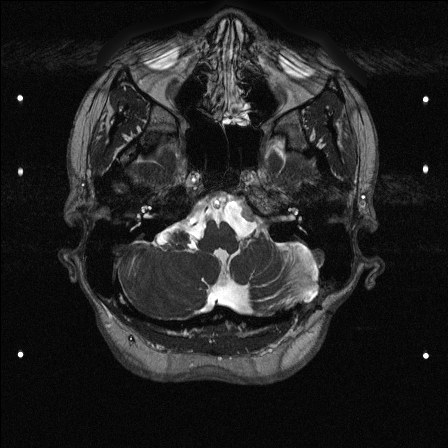
25-year-old female patient. Axial 1.5 T MRI through the skull base and posterior fossa, done to plan Gamma Knife treatment; right side of the patient on the left.
CISS image, slice 14/80 from the bottom; slice spacing 1.5 mm.
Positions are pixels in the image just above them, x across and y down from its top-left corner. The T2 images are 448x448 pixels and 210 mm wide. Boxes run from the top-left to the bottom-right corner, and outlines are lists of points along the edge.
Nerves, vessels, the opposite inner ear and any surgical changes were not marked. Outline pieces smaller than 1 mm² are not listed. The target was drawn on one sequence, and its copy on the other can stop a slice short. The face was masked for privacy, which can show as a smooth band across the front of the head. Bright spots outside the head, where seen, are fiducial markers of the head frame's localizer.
On the patient's left side there is a vestibular schwannoma (acoustic neuroma): outline (264 227), (262 227), (255 222), (248 222), (243 217), (241 214), (243 208), (237 201), (240 197), (245 198), (249 206), (258 220), (261 222), (265 223). It measures 18 x 6.7 mm on this slice (longest diameter and the width at right angles to it). Its signal is lower than that of CSF on this sequence.
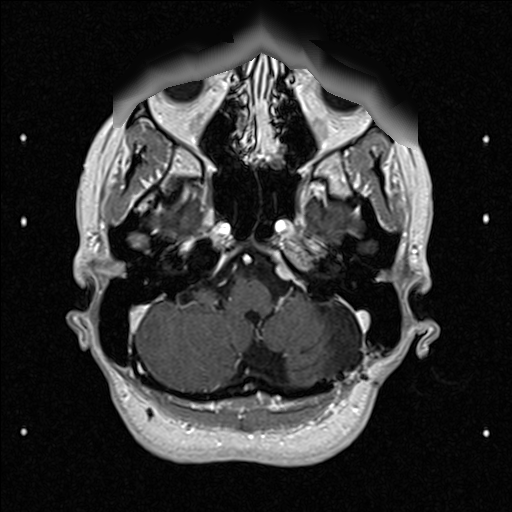
Nearly the same level, post-gadolinium T1-weighted, slice 35/120.
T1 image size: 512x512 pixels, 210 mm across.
The tumor on this image: outline (301 284), (299 285), (291 280), (283 280), (277 274), (276 270), (278 264), (271 254), (274 250), (280 252), (283 261), (288 269), (297 280), (302 281). It measures 18 x 6.6 mm on this slice (longest diameter and the width at right angles to it). The lesion enhances.
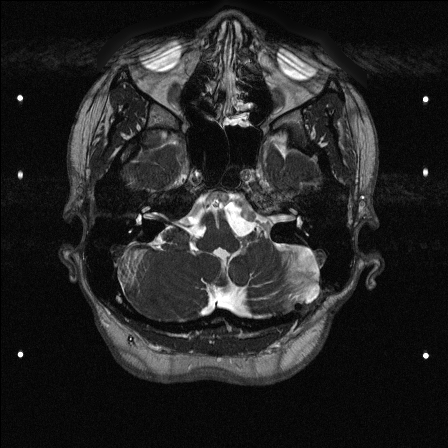
Slice 15 of 80, CISS.
The tumor on this image: outline (269 232), (260 227), (255 222), (248 222), (239 214), (238 208), (234 205), (235 202), (241 199), (247 200), (255 213), (257 219), (263 222), (267 221), (269 222), (270 227). It measures 21 x 7.5 mm on this slice (longest diameter and the width at right angles to it).
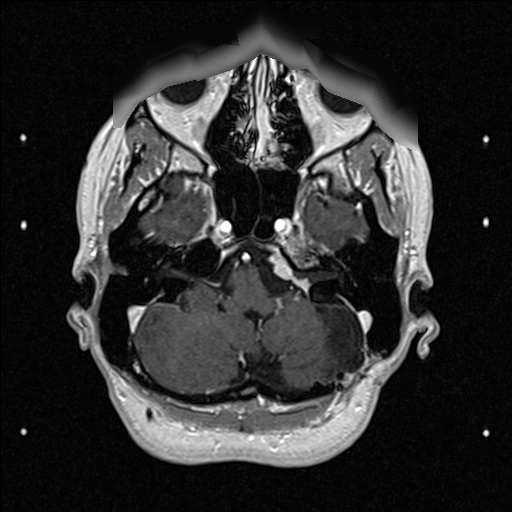
Nearly the same level, post-gadolinium T1-weighted, slice 36/120.
The tumor on this image: outline (307 291), (305 291), (302 288), (298 286), (292 280), (284 280), (274 272), (273 264), (268 261), (269 257), (276 253), (282 255), (291 269), (294 277), (297 279), (300 280), (305 278), (307 280), (309 287). It measures 21 x 7.4 mm on this slice (longest diameter and the width at right angles to it). The lesion enhances fairly homogeneously.
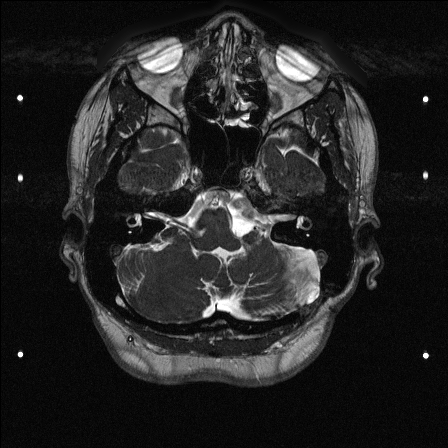
Slice 16 of 80, CISS.
The tumor on this image: outline (269 231), (267 232), (266 230), (252 223), (244 220), (237 211), (230 206), (230 203), (239 198), (243 198), (249 200), (255 214), (255 219), (263 223), (270 223), (271 225). It measures 22 x 8.9 mm on this slice (longest diameter and the width at right angles to it). It is darker than the cerebrospinal fluid.
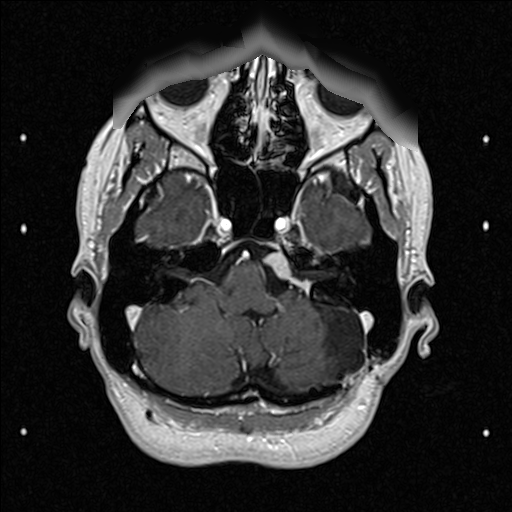
Nearly the same level, post-gadolinium T1-weighted, slice 37/120.
The tumor on this image: outline (308 291), (305 291), (304 289), (288 280), (278 277), (271 267), (263 262), (264 259), (273 252), (278 253), (284 255), (288 262), (291 271), (291 276), (300 281), (309 280), (309 283). It measures 22 x 8.7 mm on this slice (longest diameter and the width at right angles to it). It enhances strongly and fairly evenly.
These levels pass through the lower part of the tumor, which is 24 mm tall in all.